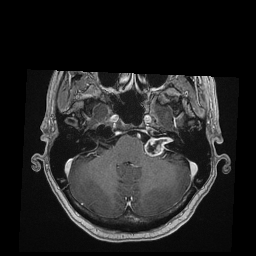
Axial MRI of the internal auditory canals at 1.5 T in a woman, from routine clinical care. The patient's right is on the left of the image.
Slice 35 of 116, post-gadolinium T1-weighted (1.5 mm spacing, numbered from below).
FINDINGS:
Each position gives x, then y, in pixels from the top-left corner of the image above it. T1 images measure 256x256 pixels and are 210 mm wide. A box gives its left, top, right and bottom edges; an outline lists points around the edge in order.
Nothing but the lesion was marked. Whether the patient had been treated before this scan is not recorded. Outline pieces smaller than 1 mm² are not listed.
Vestibular schwannoma on the left, outline [173,139], [169,136], [151,137], [144,144], [144,151], [150,157], [158,157], [163,153], [164,146], [166,144], [171,143], [173,141]. On this slice it is 26 mm along its longest axis and 17 mm across. It is largely non-enhancing inside, a cystic-looking pattern.
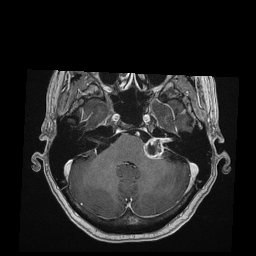
1.5 mm higher: slice 36/116.
Schwannoma, outline [172,138], [153,137], [147,140], [147,142], [143,145], [143,149], [146,156], [150,159], [162,157], [164,155], [163,143], [171,142]. On this slice it is 26 mm along its longest axis and 18 mm across. Much of its interior does not enhance and looks cystic.
Summary:
Left vestibular schwannoma, 26 x 18 mm at its widest on T1, 20 mm craniocaudally; volume 3.2 cm³.